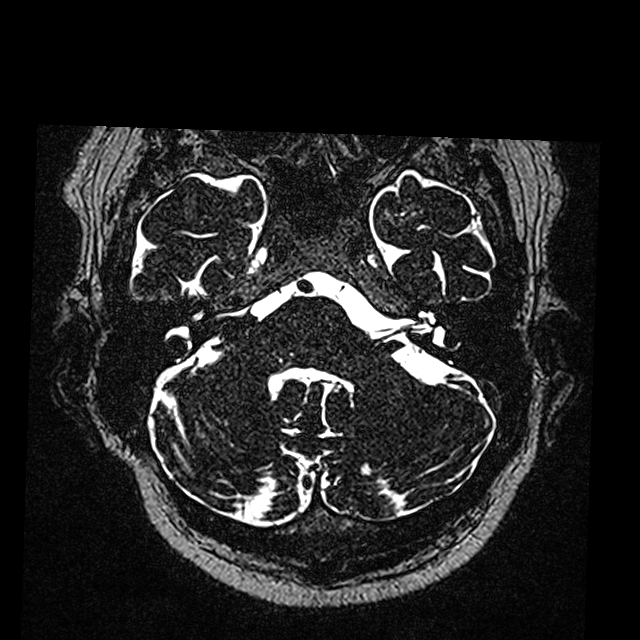
Axial 1.5 T MRI through the temporal bones and posterior fossa of a male patient; standard radiological display.
High-resolution T2-weighted (SPACE), slice 35 of 72 (counted upward, 0.6 mm apart).
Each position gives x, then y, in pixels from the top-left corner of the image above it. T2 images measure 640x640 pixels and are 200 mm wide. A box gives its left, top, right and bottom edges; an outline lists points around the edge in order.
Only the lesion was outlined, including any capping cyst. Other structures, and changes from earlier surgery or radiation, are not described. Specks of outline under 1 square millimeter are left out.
Right vestibular schwannoma (acoustic neuroma): outline (257, 318), (248, 313), (243, 316), (226, 316), (220, 320), (209, 318), (199, 323), (198, 332), (204, 335), (218, 334), (226, 343), (234, 345), (239, 343), (248, 334), (248, 332), (251, 331), (253, 325), (257, 321). It measures 19 x 10 mm on this slice (longest diameter and the width at right angles to it). Compared with the bright fluid it appears gray.
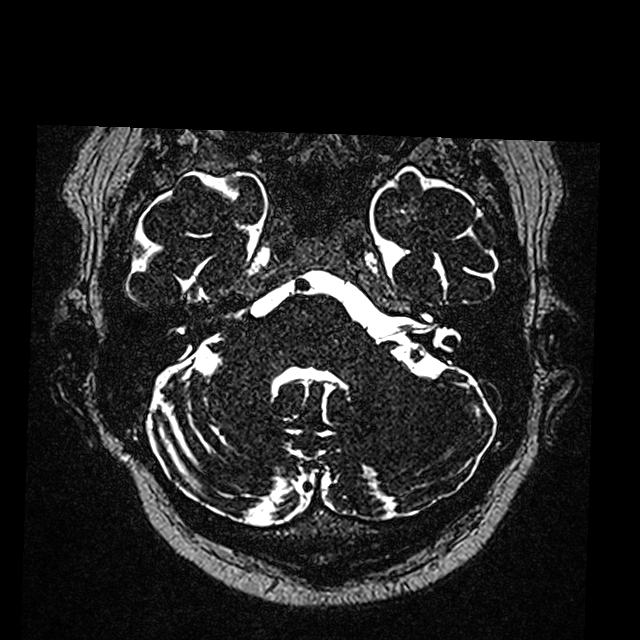
Slice 37 of 72, 1.2 mm higher.
Tumor: outline (256, 319), (251, 317), (251, 315), (249, 315), (248, 313), (241, 320), (211, 317), (206, 320), (206, 326), (218, 331), (218, 333), (226, 340), (228, 344), (234, 344), (242, 339), (254, 327). It measures 16 x 9.3 mm on this slice (longest diameter and the width at right angles to it). Its signal is lower than that of CSF on this sequence.
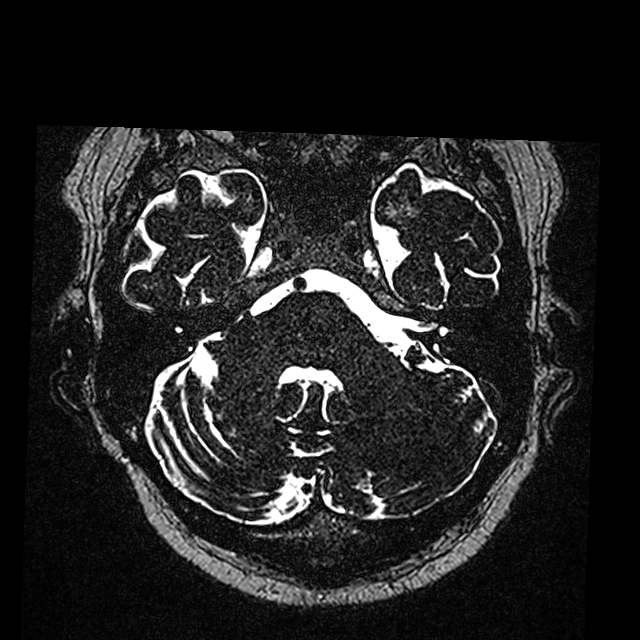
Slice 39 of 72, 1.2 mm higher.
Tumor: box [227, 311, 253, 338]. It measures 11 x 3.6 mm on this slice (longest diameter and the width at right angles to it).
These levels pass through the upper part of the tumor, which is 16 mm tall in all.